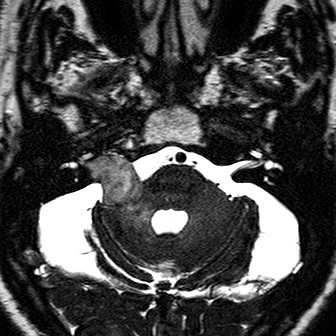
Routine clinical MRI of the inner ear region (axial, 1.5 T), man; right side of the patient on the left.
Heavily T2-weighted image, slice 22/50 from the bottom; slice spacing 0.7 mm.
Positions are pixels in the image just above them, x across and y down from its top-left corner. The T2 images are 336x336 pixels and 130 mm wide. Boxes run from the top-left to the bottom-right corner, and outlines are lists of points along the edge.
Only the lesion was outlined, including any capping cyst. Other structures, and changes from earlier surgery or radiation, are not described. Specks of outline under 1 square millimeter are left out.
Right vestibular schwannoma (acoustic neuroma): outline [86, 160], [85, 166], [91, 178], [99, 181], [102, 185], [104, 206], [125, 208], [127, 204], [137, 203], [143, 197], [144, 187], [133, 163], [128, 161], [125, 156], [110, 152], [93, 160]. Longest in-plane diameter 26 mm, perpendicular width 21 mm. Compared with the bright fluid it appears gray.
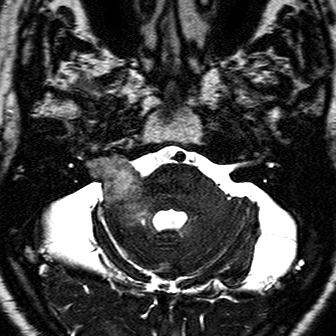
Slice 24 of 50.
Schwannoma, outline [86, 161], [88, 173], [102, 183], [104, 203], [126, 206], [142, 199], [144, 183], [139, 173], [131, 167], [126, 158], [114, 154], [89, 158]. Longest in-plane diameter 26 mm, perpendicular width 19 mm.
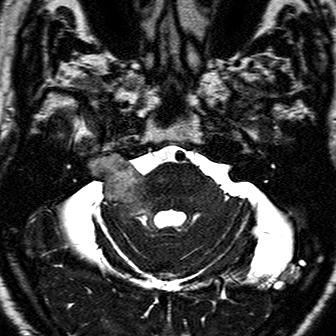
Slice 26 of 50.
Schwannoma, outline [91, 158], [86, 169], [92, 178], [103, 183], [103, 198], [105, 201], [129, 206], [141, 196], [143, 189], [146, 188], [146, 181], [139, 170], [135, 169], [128, 160], [118, 153], [106, 153]. Longest in-plane diameter 25 mm, perpendicular width 19 mm. Its signal is lower than that of CSF on this sequence.
These levels pass through the middle part of a right vestibular schwannoma (acoustic neuroma) that spans 18 mm from bottom to top.